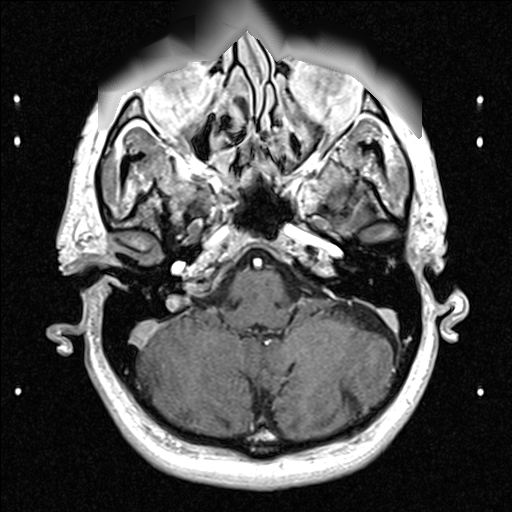
MRI through the posterior fossa, axial plane, 1.5 T. 69-year-old man; planning study for stereotactic radiosurgery. Anterior is up and the patient's left is on the viewer's right.
Contrast-enhanced T1-weighted 3D gradient-echo image, slice 33/120 from the bottom; slice spacing 1.5 mm.
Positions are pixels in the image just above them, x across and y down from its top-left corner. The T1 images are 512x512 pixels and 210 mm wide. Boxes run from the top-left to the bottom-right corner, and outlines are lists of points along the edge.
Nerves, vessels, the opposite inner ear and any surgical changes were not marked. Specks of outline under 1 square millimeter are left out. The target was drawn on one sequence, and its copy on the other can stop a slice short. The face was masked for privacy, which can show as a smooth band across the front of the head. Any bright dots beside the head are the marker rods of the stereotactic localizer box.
Left cochlea: box (x1=340 y1=261 x2=357 y2=273).
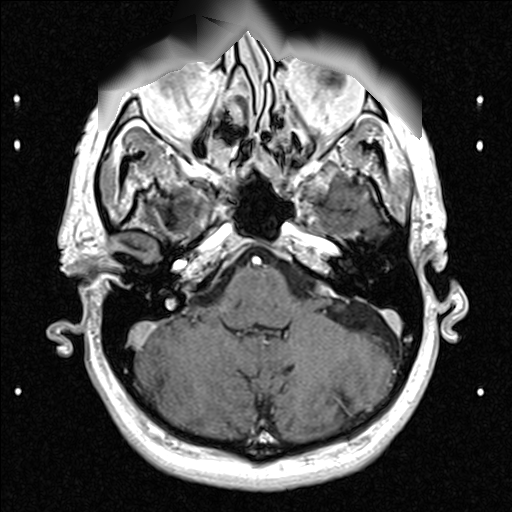
Slice 34 of 120, contrast-enhanced T1-weighted 3D gradient-echo.
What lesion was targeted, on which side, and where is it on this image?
There is a left-sided vestibular schwannoma, box (x1=318 y1=284 x2=328 y2=295). It measures 5.2 x 4.1 mm on this slice (longest diameter and the width at right angles to it). It enhances and is brighter than brain. The tumor's outline begins on this slice and continues upward.
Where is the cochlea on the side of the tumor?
Left cochlea: 3 parts, box (x1=344 y1=259 x2=353 y2=267); box (x1=352 y1=268 x2=359 y2=274); box (x1=339 y1=260 x2=343 y2=266).
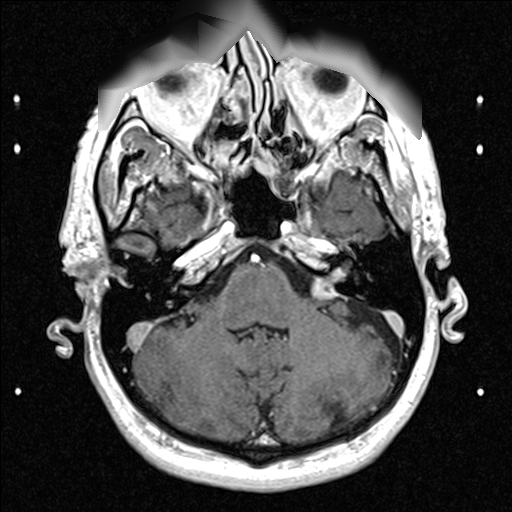
Slice 35 of 120, contrast-enhanced T1-weighted 3D gradient-echo.
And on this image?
Tumor: outline (314,297), (312,290), (316,279), (319,278), (324,280), (330,276), (332,273), (338,268), (341,268), (345,273), (345,276), (332,284), (336,294), (335,297), (332,299), (322,299). It measures 16 x 11 mm on this slice (longest diameter and the width at right angles to it).
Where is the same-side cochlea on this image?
Left cochlea: 2 parts, box (x1=344 y1=258 x2=354 y2=268); box (x1=338 y1=259 x2=344 y2=265).
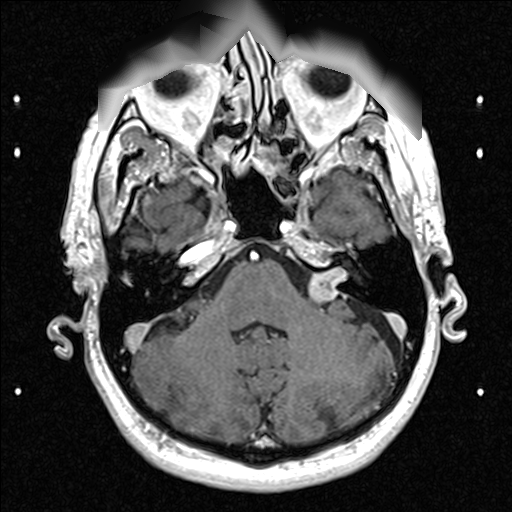
Slice 36 of 120, contrast-enhanced T1-weighted 3D gradient-echo.
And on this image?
Tumor: box (x1=309 y1=268 x2=347 y2=303). It measures 18 x 13 mm on this slice (longest diameter and the width at right angles to it). It is bright after contrast.
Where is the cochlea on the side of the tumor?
Left cochlea: box (x1=339 y1=259 x2=354 y2=268).
These levels pass through the lower part of the tumor, which is 15 mm tall in all.
The shortest distance from the tumor to the cochlea, over all slices, is 1.6 mm.